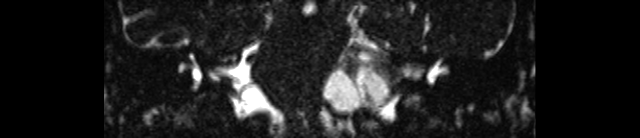
Routine MRI of the internal auditory meatuses and cerebellopontine angles, coronal plane, 1.5 T, man. The patient's left is on the viewer's right. The slices were reformatted from a 3D acquisition.
Heavily T2-weighted, slice 30 of 100 (counted from the front, 0.4 mm apart).
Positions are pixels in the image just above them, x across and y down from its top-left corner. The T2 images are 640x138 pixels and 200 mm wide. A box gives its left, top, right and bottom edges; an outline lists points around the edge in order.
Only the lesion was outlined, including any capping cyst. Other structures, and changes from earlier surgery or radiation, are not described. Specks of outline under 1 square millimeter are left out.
On the patient's left side there is a vestibular schwannoma: box {"x1": 320, "y1": 45, "x2": 404, "y2": 121}. It measures 27 x 22 mm on this slice (longest diameter and the width at right angles to it).
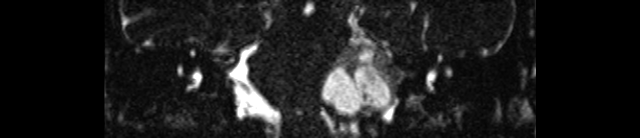
Slice 33 of 100.
Tumor: box {"x1": 319, "y1": 44, "x2": 404, "y2": 123}. It measures 27 x 24 mm on this slice (longest diameter and the width at right angles to it).
These levels pass through the front part of the tumor, which measures 34 mm from front to back in all.